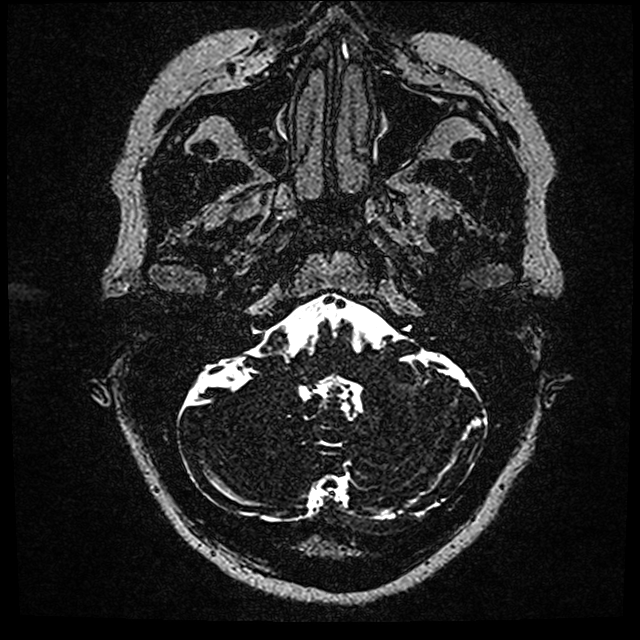
Axial MRI of the internal auditory canals at 1.5 T in a female patient, from routine clinical care. The patient's right is on the left of the image.
Slice 24 of 72, T2-weighted 3D SPACE (0.6 mm spacing, numbered from below).
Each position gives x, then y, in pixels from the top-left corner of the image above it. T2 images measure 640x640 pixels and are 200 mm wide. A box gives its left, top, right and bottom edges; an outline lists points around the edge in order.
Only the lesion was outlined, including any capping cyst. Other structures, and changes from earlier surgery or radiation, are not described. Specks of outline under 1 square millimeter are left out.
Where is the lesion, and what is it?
On the patient's right side there is a vestibular schwannoma: box {"left": 270, "top": 332, "right": 286, "bottom": 347}. Longest in-plane diameter 6.1 mm, perpendicular width 5.2 mm.
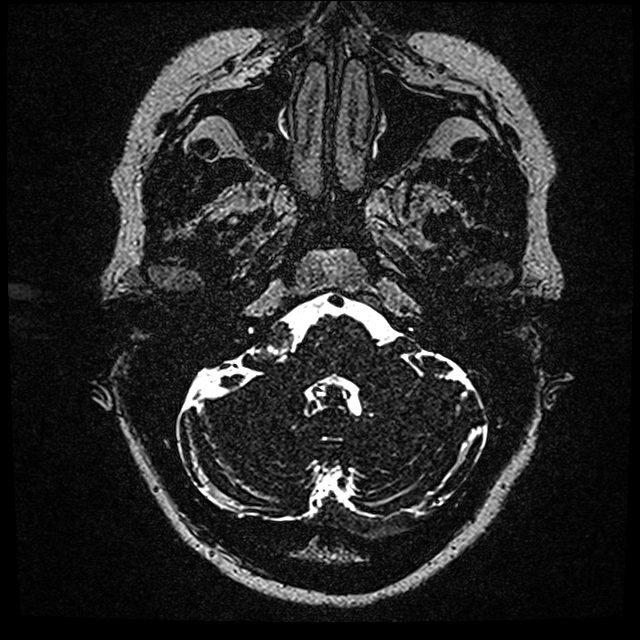
1.2 mm higher: slice 26/72.
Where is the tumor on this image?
Schwannoma, box {"left": 269, "top": 322, "right": 293, "bottom": 351}. Longest in-plane diameter 9.5 mm, perpendicular width 7.5 mm. It is darker than the cerebrospinal fluid.
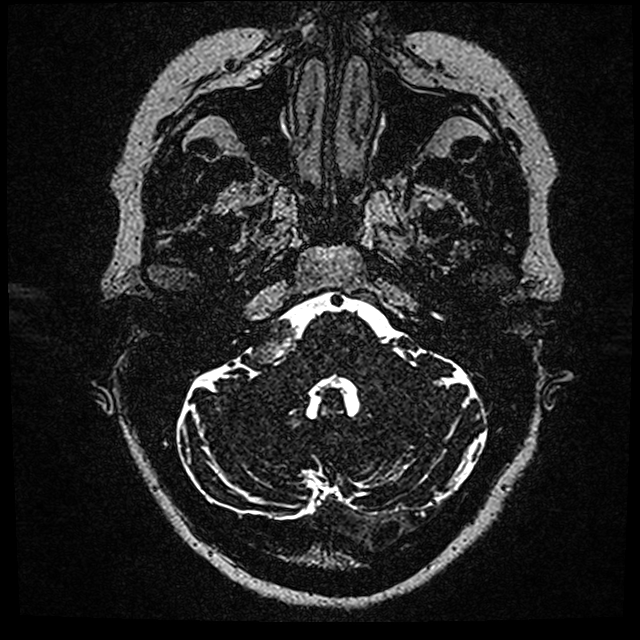
1.2 mm higher: slice 28/72.
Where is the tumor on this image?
Schwannoma, box {"left": 253, "top": 319, "right": 297, "bottom": 362}. Longest in-plane diameter 16 mm, perpendicular width 10 mm. Compared with the bright fluid it appears gray.
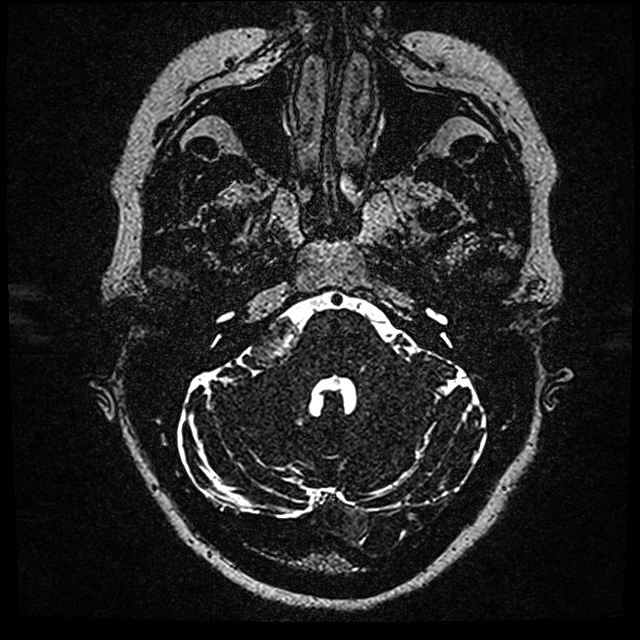
1.2 mm higher: slice 30/72.
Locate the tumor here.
Schwannoma, box {"left": 252, "top": 316, "right": 299, "bottom": 367}. Longest in-plane diameter 18 mm, perpendicular width 12 mm.
These levels pass through the lower part of a right vestibular schwannoma that spans 15 mm from bottom to top.